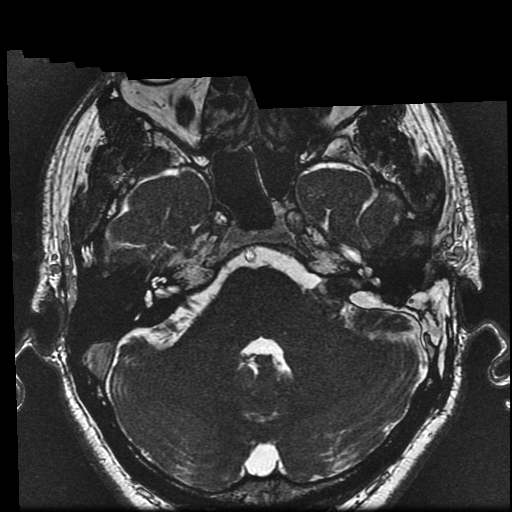
Axial MRI of the internal auditory canals at 1.5 T in a man, from routine clinical care. The patient's right is on the left of the image.
High-resolution T2-weighted (FIESTA), slice 26 of 64 (counted upward, 0.5 mm apart).
FINDINGS:
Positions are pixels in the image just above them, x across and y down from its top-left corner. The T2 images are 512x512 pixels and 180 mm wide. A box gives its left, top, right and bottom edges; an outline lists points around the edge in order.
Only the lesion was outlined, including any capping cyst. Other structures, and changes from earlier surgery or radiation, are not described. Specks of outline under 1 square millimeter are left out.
On the patient's left side there is a vestibular schwannoma: outline (361 281), (358 278), (350 279), (347 277), (337 277), (333 280), (324 279), (313 288), (306 290), (303 298), (315 306), (314 316), (316 319), (332 321), (339 317), (343 301), (361 286). On this slice it is 21 mm along its longest axis and 15 mm across. Compared with the bright fluid it appears gray.
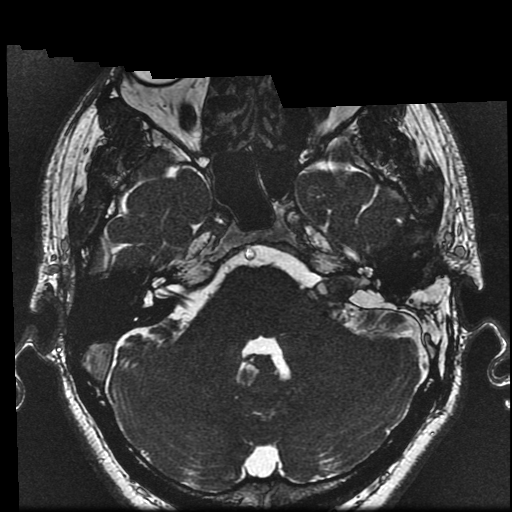
Slice 28 of 64, 1 mm higher.
Schwannoma, outline (355 282), (347 275), (327 278), (319 282), (312 289), (300 291), (296 295), (296 299), (308 317), (314 320), (326 320), (333 309), (341 310), (344 308), (345 301), (355 291). On this slice it is 22 mm along its longest axis and 14 mm across. It is darker than the cerebrospinal fluid.
Summary:
These levels pass through the lower part of the tumor, which is 16 mm tall in all.